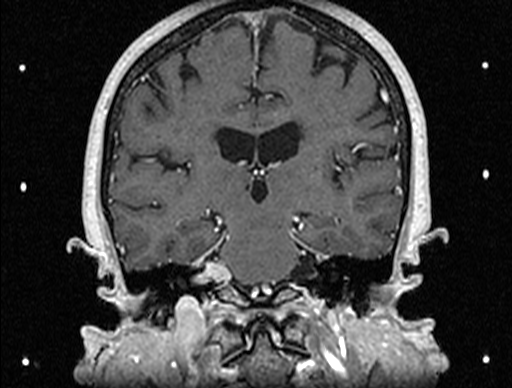
Coronal reformats of a 1.5 T MRI of the head in a 74-year-old woman, acquired in the axial plane for Gamma Knife radiosurgery planning. The head is up and the patient's right is on the left of the image.
Coronal view, post-gadolinium T1-weighted.
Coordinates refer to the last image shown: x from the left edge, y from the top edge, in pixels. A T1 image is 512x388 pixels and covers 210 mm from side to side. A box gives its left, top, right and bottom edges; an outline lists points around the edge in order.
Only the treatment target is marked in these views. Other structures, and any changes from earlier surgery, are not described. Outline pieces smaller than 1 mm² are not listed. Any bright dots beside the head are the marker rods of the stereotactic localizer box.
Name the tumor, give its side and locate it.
On the patient's right side there is a vestibular schwannoma (acoustic neuroma): box x1=194, y1=263, x2=231, y2=284. Transverse 15 mm, craniocaudal 8.6 mm in this plane. It is bright after contrast.
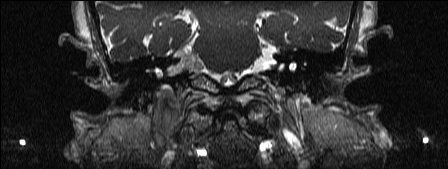
The same plane, high-resolution T2-weighted (CISS).
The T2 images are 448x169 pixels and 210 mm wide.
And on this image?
The tumor on this image: box x1=170, y1=55, x2=202, y2=74. Transverse 15 mm, craniocaudal 8.9 mm in this plane. It is darker than the cerebrospinal fluid.
From the outlines on all axial T1 slices, the tumor spans 15 mm from side to side, 13 mm from front to back and 11 mm from bottom to top; its volume is 0.83 cm³.